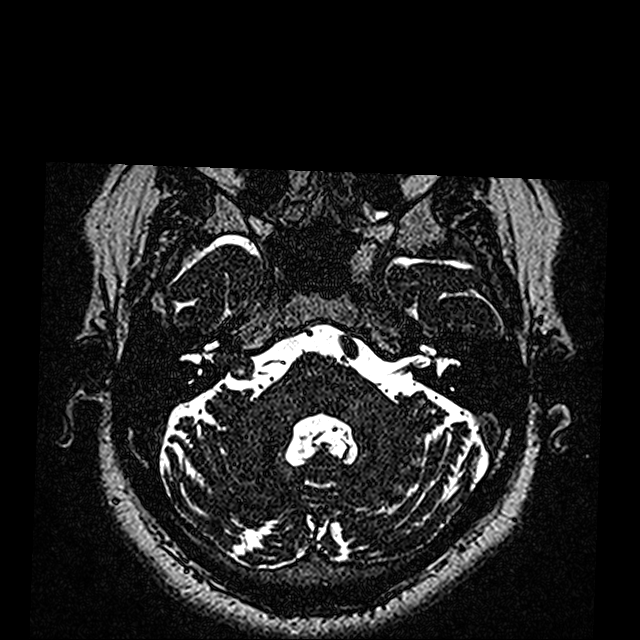
Axial MRI of the internal auditory canals at 1.5 T in a man, from routine clinical care. The patient's right is on the left of the image.
T2-weighted 3D SPACE image, slice 36/72 from the bottom; slice spacing 0.6 mm.
Findings:
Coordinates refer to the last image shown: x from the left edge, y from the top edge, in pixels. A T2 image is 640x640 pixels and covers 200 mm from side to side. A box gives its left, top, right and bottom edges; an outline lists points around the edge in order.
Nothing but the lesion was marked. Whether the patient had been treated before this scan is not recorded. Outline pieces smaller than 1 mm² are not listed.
On the patient's right side there is a vestibular schwannoma: box {"left": 213, "top": 354, "right": 254, "bottom": 380}. On this slice it is 14 mm along its longest axis and 8.2 mm across. It is darker than the cerebrospinal fluid.
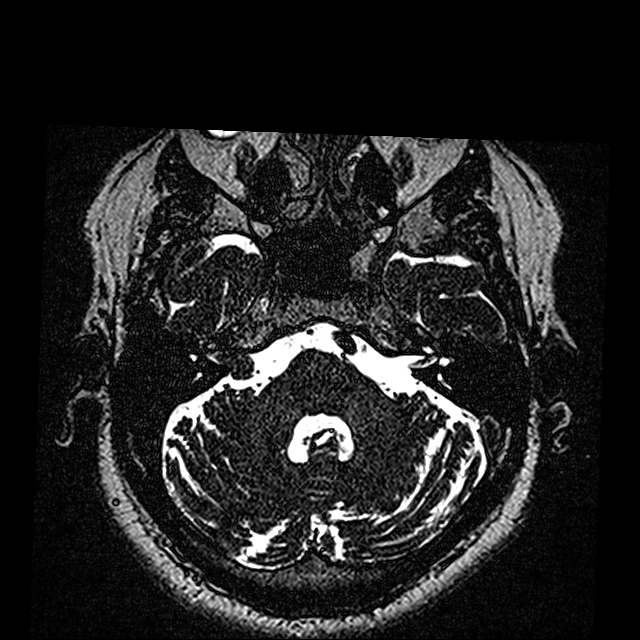
1.2 mm higher: slice 38/72.
Schwannoma, box {"left": 217, "top": 351, "right": 255, "bottom": 380}. On this slice it is 13 mm along its longest axis and 9 mm across.
IMPRESSION:
These levels pass through the middle part of a right vestibular schwannoma that spans 6.6 mm from bottom to top.